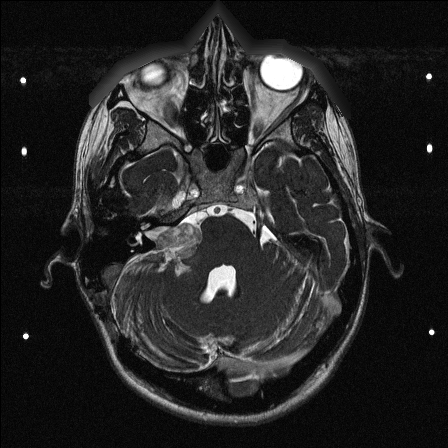
28-year-old woman. Axial 1.5 T MRI through the skull base and posterior fossa, done to plan Gamma Knife treatment; right side of the patient on the left.
Slice 34 of 80, heavily T2-weighted 3D CISS (1.5 mm spacing, numbered from below).
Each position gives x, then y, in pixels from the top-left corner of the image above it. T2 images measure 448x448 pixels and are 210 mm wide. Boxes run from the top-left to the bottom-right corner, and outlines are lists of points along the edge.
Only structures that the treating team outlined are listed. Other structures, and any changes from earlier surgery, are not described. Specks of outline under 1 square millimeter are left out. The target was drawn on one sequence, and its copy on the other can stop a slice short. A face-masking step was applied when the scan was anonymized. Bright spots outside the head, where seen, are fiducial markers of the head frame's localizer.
Vestibular schwannoma on the right, box left=156, top=223, right=202, bottom=258. Longest in-plane diameter 22 mm, perpendicular width 17 mm. Compared with the bright fluid it appears gray.
Cochlea on the right, box left=141, top=224, right=150, bottom=230.
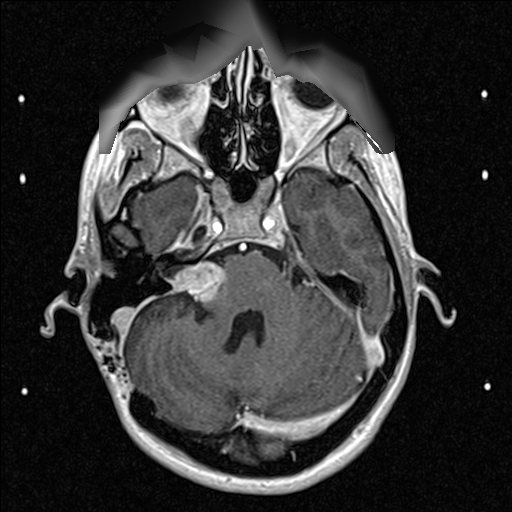
Contrast-enhanced T1-weighted 3D gradient-echo image at about the same level (slice 36 of 120).
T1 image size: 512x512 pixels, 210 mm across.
Schwannoma, box left=173, top=262, right=226, bottom=301. Longest in-plane diameter 22 mm, perpendicular width 16 mm. The lesion enhances.
Cochlea on the right, 2 parts, box left=156, top=263, right=162, bottom=270; box left=163, top=263, right=166, bottom=267.
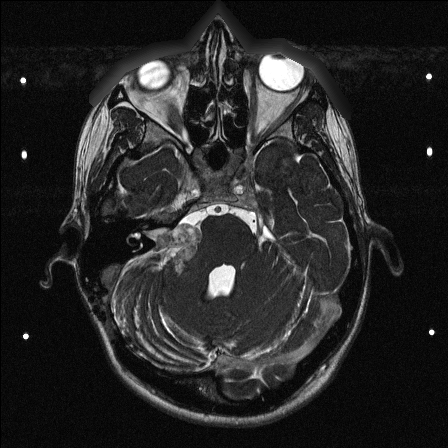
Next slice up, heavily T2-weighted 3D CISS (35 of 80).
Schwannoma, box left=156, top=224, right=201, bottom=260. Longest in-plane diameter 22 mm, perpendicular width 17 mm.
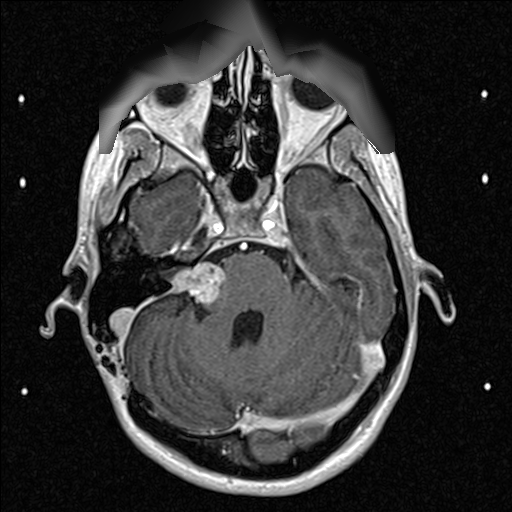
Contrast-enhanced T1-weighted 3D gradient-echo image at about the same level (slice 37 of 120).
Schwannoma, box left=172, top=263, right=225, bottom=304. Longest in-plane diameter 22 mm, perpendicular width 17 mm. It is bright after contrast.
These levels pass through the middle part of the tumor, which is 27 mm tall in all.
The shortest distance from the tumor to the cochlea, over all slices, is 5.9 mm.